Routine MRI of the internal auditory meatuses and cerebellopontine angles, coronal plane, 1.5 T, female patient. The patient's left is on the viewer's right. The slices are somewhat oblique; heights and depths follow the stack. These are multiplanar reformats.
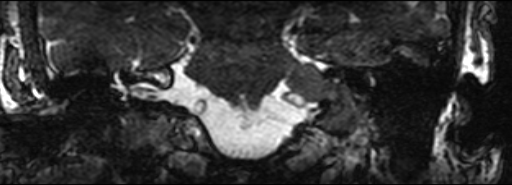
Slice 23 of 38, T2-weighted (0.8 mm spacing, numbered from anterior to posterior).
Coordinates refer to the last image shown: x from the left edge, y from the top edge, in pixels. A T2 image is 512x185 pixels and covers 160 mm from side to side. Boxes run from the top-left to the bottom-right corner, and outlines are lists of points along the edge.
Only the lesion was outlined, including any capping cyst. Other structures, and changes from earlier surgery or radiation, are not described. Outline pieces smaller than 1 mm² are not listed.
On the patient's left side there is a vestibular schwannoma: box [286, 62, 338, 102]. It measures 16 x 13 mm on this slice (longest diameter and the width at right angles to it). It is darker than the cerebrospinal fluid.
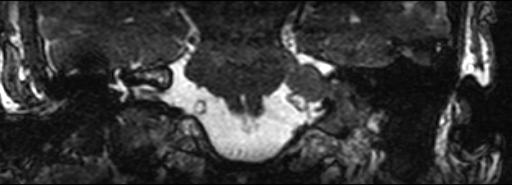
0.8 mm further back: slice 24/38.
The tumor on this image: box [288, 63, 335, 102]. It measures 15 x 12 mm on this slice (longest diameter and the width at right angles to it).
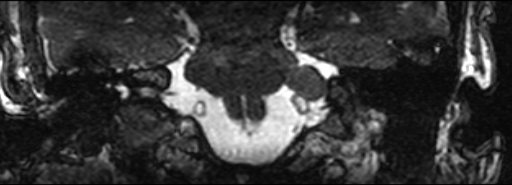
0.8 mm further back: slice 25/38.
The tumor on this image: box [289, 65, 331, 99]. It measures 14 x 11 mm on this slice (longest diameter and the width at right angles to it). Compared with the bright fluid it appears gray.
These levels pass through the back part of the tumor, which measures 16 mm from front to back in all.